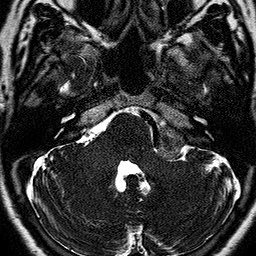
Axial MRI of the internal auditory canals at 1.5 T in a female patient, from routine clinical care. The patient's right is on the left of the image.
T2-weighted 3D DRIVE, slice 13 of 40 (counted upward, 0.7 mm apart).
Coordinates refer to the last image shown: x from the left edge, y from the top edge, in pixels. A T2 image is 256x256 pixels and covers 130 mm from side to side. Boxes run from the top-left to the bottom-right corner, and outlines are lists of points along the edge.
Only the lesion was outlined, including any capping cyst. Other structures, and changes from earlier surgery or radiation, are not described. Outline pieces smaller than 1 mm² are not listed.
Vestibular schwannoma on the left, box [157, 126, 185, 160]. On this slice it is 18 mm along its longest axis and 16 mm across. Its signal is lower than that of CSF on this sequence.
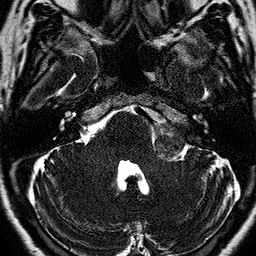
Slice 15 of 40.
The tumor on this image: box [153, 122, 192, 159]. On this slice it is 22 mm along its longest axis and 19 mm across.
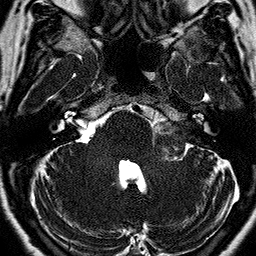
Slice 17 of 40.
The tumor on this image: box [152, 120, 198, 162]. On this slice it is 27 mm along its longest axis and 22 mm across.
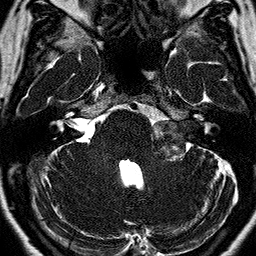
Slice 19 of 40.
The tumor on this image: box [149, 119, 200, 164]. On this slice it is 30 mm along its longest axis and 23 mm across.
The tumor is at its widest on slice 19: 30 x 23 mm. Over all slices it is 21 mm tall, with a volume of 4.7 cm³.